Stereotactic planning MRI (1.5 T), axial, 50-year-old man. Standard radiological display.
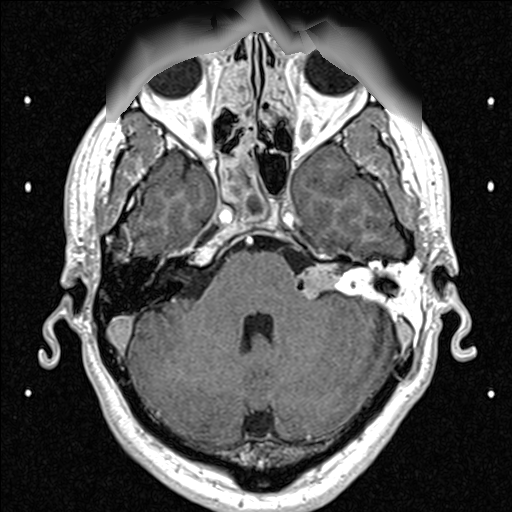
Slice 36 of 120, contrast-enhanced T1-weighted (1.5 mm spacing, numbered from below).
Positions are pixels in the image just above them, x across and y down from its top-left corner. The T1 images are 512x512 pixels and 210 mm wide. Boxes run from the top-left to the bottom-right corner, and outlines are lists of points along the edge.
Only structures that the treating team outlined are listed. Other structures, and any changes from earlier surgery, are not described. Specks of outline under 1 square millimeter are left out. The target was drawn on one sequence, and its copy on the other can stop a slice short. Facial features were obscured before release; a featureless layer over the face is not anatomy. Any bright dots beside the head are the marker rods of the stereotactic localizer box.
Vestibular schwannoma (acoustic neuroma) on the left, outline (x=296, y=289), (x=295, y=284), (x=297, y=277), (x=307, y=268), (x=315, y=266), (x=318, y=263), (x=337, y=264), (x=340, y=266), (x=343, y=277), (x=341, y=281), (x=332, y=290), (x=325, y=290), (x=313, y=300), (x=307, y=299). Longest in-plane diameter 21 mm, perpendicular width 13 mm. It enhances and is brighter than brain.
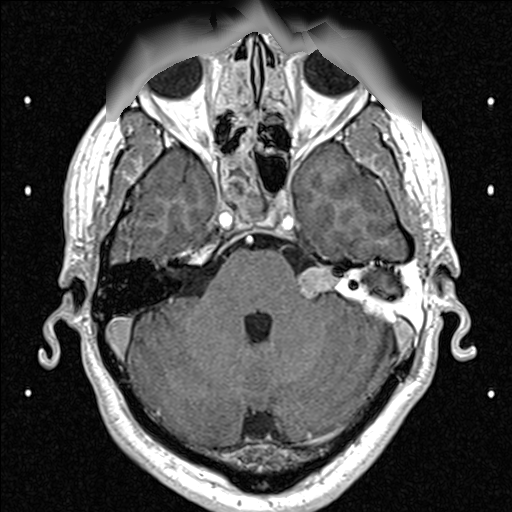
Slice 37 of 120, contrast-enhanced T1-weighted.
Tumor: outline (x=342, y=278), (x=341, y=282), (x=335, y=288), (x=319, y=292), (x=310, y=299), (x=306, y=298), (x=300, y=293), (x=298, y=288), (x=299, y=277), (x=311, y=267), (x=331, y=266), (x=332, y=275), (x=338, y=278). Longest in-plane diameter 19 mm, perpendicular width 13 mm. It is bright after contrast.
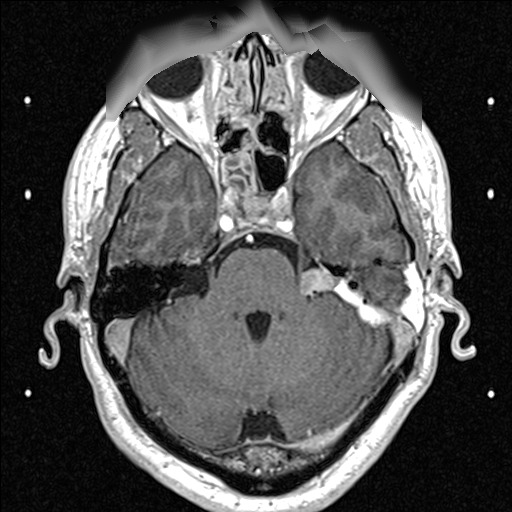
Slice 38 of 120, contrast-enhanced T1-weighted.
Tumor: outline (x=339, y=280), (x=336, y=286), (x=329, y=290), (x=320, y=292), (x=313, y=298), (x=310, y=295), (x=306, y=296), (x=300, y=294), (x=301, y=274), (x=312, y=269), (x=327, y=269), (x=334, y=277), (x=339, y=277). Longest in-plane diameter 17 mm, perpendicular width 11 mm. It enhances and is brighter than brain.
These levels pass through the middle part of the tumor, which is 15 mm tall in all.